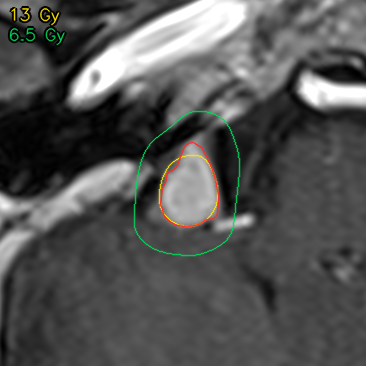
Radiosurgery plan review: outlines and dose lines on magnified axial MRI, field 50 mm wide, radiological orientation. 60-year-old woman.
Contrast-enhanced T1-weighted 3D gradient-echo, lower part of the target.
Findings:
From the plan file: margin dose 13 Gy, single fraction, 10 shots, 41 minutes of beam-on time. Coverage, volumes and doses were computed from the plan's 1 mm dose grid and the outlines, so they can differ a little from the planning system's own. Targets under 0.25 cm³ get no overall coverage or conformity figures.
Red: the target, a right acoustic neuroma (vestibular schwannoma). Yellow: the 13 Gy prescription isodose line. Green: the 6.5 Gy line, half the prescription. The prescription line covers about 90% of the target on this slice.
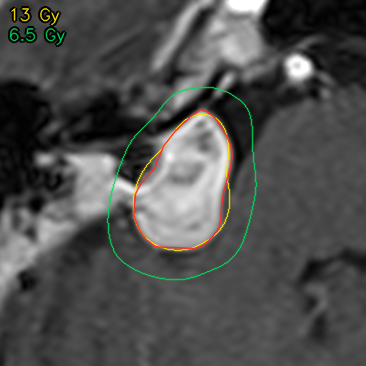
Level of the largest cross-section, contrast-enhanced T1-weighted 3D gradient-echo.
The prescription line covers about 98% of the target on this slice.
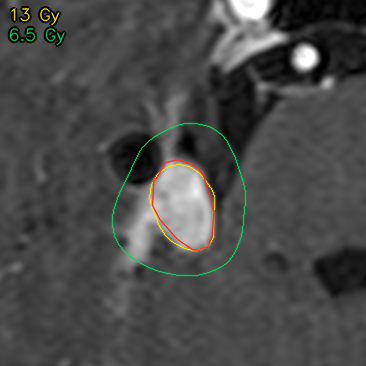
Upper level, contrast-enhanced T1-weighted 3D gradient-echo.
The prescription line covers about 96% of the target on this slice.
Impression:
Target 1.9 cm³; prescription isodose volume 1.9 cm³; coverage ~93%; selectivity ~0.92; Paddick conformity index ~0.86; gradient index ~3.0; maximum dose ~25 Gy (prescription at the 53% isodose).